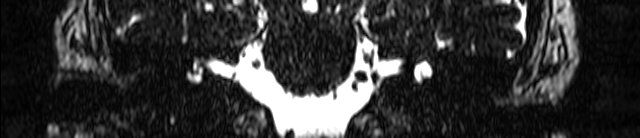
Routine clinical MRI of the inner ear region (coronal, 1.5 T), man; right side of the patient on the left. These are multiplanar reformats.
Slice 26 of 60, T2-weighted (0.4 mm spacing, numbered from anterior to posterior).
FINDINGS:
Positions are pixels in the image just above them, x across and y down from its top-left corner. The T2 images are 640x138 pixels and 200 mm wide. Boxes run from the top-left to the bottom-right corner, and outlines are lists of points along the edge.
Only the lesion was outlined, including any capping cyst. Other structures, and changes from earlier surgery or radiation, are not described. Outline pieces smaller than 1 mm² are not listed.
On the patient's left side there is a vestibular schwannoma: 2 parts, box {"left": 352, "top": 72, "right": 367, "bottom": 92}; box {"left": 380, "top": 58, "right": 392, "bottom": 61}.
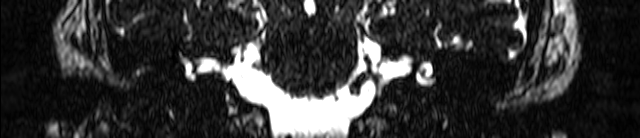
1.2 mm further back: slice 29/60.
Schwannoma, 2 parts, box {"left": 350, "top": 73, "right": 382, "bottom": 96}; box {"left": 381, "top": 58, "right": 395, "bottom": 62}.
Summary:
These levels pass through the front part of the tumor, which measures 15 mm from front to back in all.